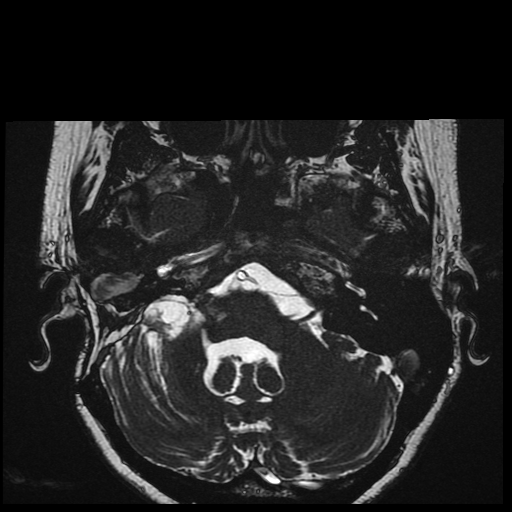
Routine clinical MRI of the inner ear region (axial, 1.5 T), female patient; right side of the patient on the left.
Heavily T2-weighted 3D FIESTA, slice 25 of 68 (counted upward, 0.5 mm apart).
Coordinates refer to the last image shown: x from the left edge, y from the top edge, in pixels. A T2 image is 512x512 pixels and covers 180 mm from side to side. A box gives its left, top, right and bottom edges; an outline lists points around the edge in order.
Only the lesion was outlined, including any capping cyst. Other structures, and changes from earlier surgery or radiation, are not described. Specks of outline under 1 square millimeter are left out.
Right vestibular schwannoma: outline [201, 288], [195, 294], [194, 302], [195, 302], [195, 304], [197, 304], [199, 306], [208, 305], [211, 302], [211, 298], [213, 297], [213, 294], [208, 293], [206, 291], [206, 289]. Longest in-plane diameter 7.2 mm, perpendicular width 6.4 mm. Compared with the bright fluid it appears gray.
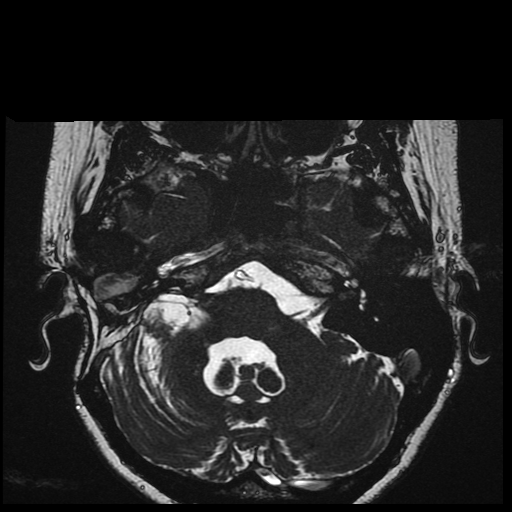
Slice 27 of 68.
The tumor on this image: box left=190, top=290, right=214, bottom=302. Longest in-plane diameter 8.5 mm, perpendicular width 4.6 mm.
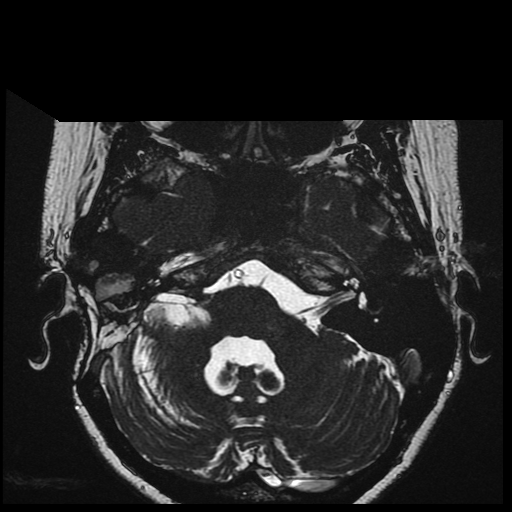
Slice 29 of 68.
The tumor on this image: outline [211, 298], [210, 294], [205, 294], [203, 292], [202, 287], [187, 289], [187, 290], [183, 291], [184, 295], [187, 295], [189, 297], [193, 297], [199, 302], [202, 302], [204, 300], [208, 300]. Longest in-plane diameter 10 mm, perpendicular width 5.3 mm.
These levels pass through the middle part of the tumor, which is 10 mm tall in all.